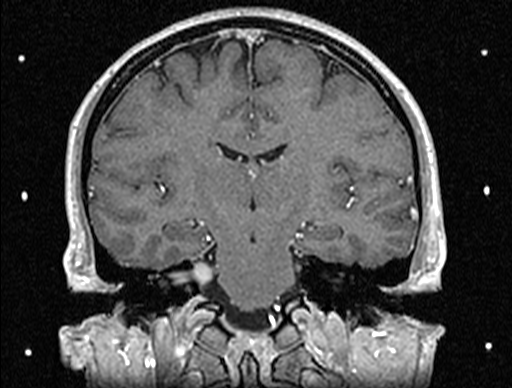
Coronal reformats of a 1.5 T MRI of the head in a 51-year-old woman, acquired in the axial plane for Gamma Knife radiosurgery planning. The head is up and the patient's right is on the left of the image.
Coronal view 1/3 (anterior first), T1-weighted with contrast.
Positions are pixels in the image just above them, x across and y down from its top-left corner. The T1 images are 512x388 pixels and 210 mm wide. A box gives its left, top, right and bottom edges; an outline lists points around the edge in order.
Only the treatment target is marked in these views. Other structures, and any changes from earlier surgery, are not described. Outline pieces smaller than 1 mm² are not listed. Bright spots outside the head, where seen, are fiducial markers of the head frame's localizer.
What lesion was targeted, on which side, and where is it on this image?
Right vestibular schwannoma: 2 parts, box (x1=189 y1=263 x2=212 y2=284); box (x1=170 y1=273 x2=187 y2=282). Enhancement is strong and mostly uniform.
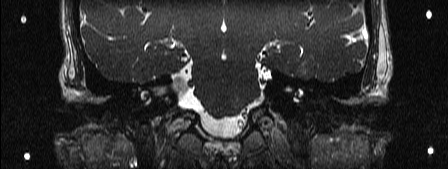
Thin-slice T2-weighted CISS, same coronal plane.
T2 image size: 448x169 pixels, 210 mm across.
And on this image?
Schwannoma, 2 parts, box (x1=168 y1=78 x2=188 y2=96); box (x1=152 y1=86 x2=166 y2=94). Its signal is lower than that of CSF on this sequence.
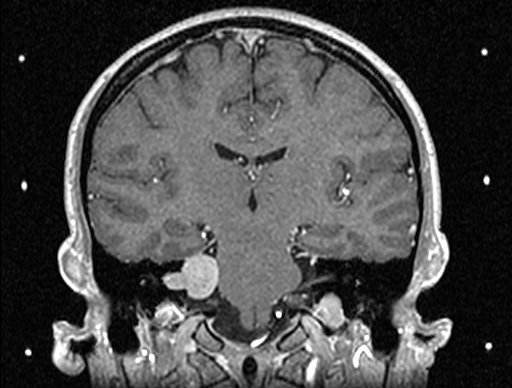
Coronal view 2/3 (anterior first), T1-weighted with contrast.
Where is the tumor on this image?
Schwannoma, box (x1=163 y1=255 x2=219 y2=299). Transverse 23 mm, craniocaudal 18 mm in this plane. Enhancement is strong and mostly uniform.
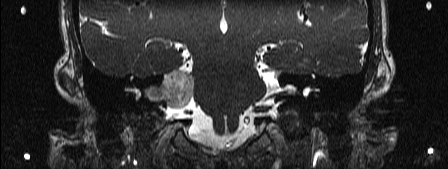
Thin-slice T2-weighted CISS, same coronal plane.
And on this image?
Schwannoma, box (x1=145 y1=71 x2=194 y2=109). Transverse 23 mm, craniocaudal 18 mm in this plane.
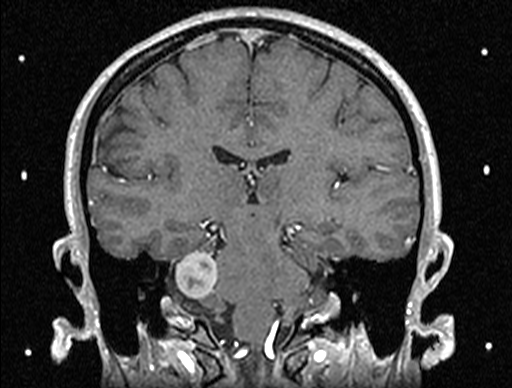
Coronal view 3/3 (anterior first), T1-weighted with contrast.
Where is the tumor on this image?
Schwannoma, box (x1=176 y1=253 x2=218 y2=299). Transverse 17 mm, craniocaudal 19 mm in this plane. It enhances and is brighter than brain.
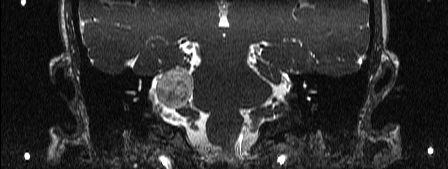
Thin-slice T2-weighted CISS, same coronal plane.
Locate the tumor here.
Schwannoma, box (x1=157 y1=69 x2=193 y2=109). Transverse 17 mm, craniocaudal 19 mm in this plane. Its signal is lower than that of CSF on this sequence.
Overall extent on T1: 24 mm transverse, 18 mm anteroposterior, 19 mm craniocaudal. Volume 3.2 cm³.